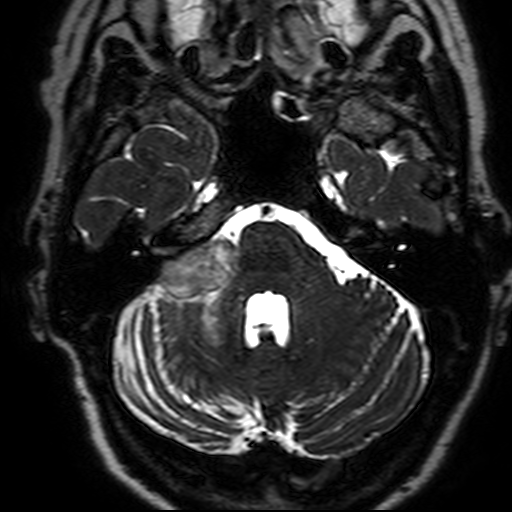
Axial 3 T MRI through the temporal bones and posterior fossa of a woman; standard radiological display. The slices are somewhat oblique; heights and depths follow the stack.
T2-weighted 3D DRIVE image, slice 51/76 from the bottom; slice spacing 0.5 mm.
Findings:
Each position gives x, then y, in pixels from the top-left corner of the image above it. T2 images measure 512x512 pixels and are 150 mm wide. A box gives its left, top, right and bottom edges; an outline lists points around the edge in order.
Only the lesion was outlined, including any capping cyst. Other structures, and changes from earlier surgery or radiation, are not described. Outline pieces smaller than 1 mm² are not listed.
On the patient's right side there is an acoustic neuroma (vestibular schwannoma): outline (x=241, y=253), (x=225, y=236), (x=209, y=240), (x=181, y=258), (x=165, y=262), (x=158, y=282), (x=170, y=295), (x=182, y=300), (x=201, y=293), (x=214, y=292), (x=235, y=279), (x=240, y=270). It measures 26 x 15 mm on this slice (longest diameter and the width at right angles to it). Compared with the bright fluid it appears gray.
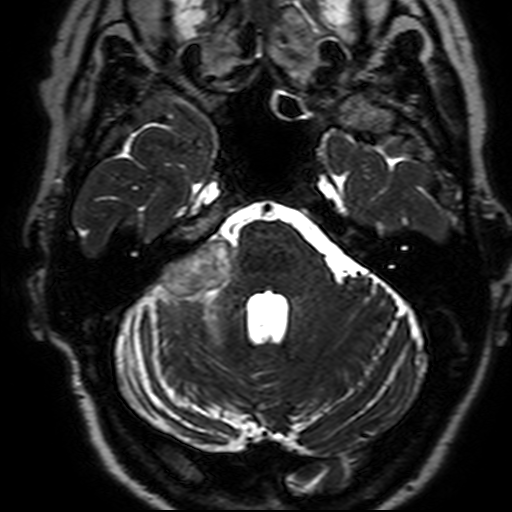
1 mm higher: slice 53/76.
The tumor on this image: outline (x=238, y=249), (x=224, y=237), (x=207, y=241), (x=185, y=258), (x=166, y=263), (x=159, y=281), (x=168, y=292), (x=180, y=298), (x=193, y=298), (x=202, y=292), (x=213, y=293), (x=222, y=289), (x=236, y=274), (x=239, y=262). It measures 25 x 15 mm on this slice (longest diameter and the width at right angles to it). Compared with the bright fluid it appears gray.
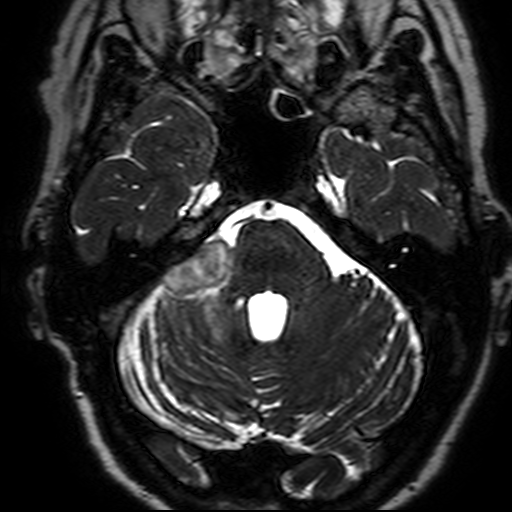
1 mm higher: slice 55/76.
The tumor on this image: outline (x=236, y=249), (x=231, y=248), (x=225, y=239), (x=205, y=243), (x=196, y=254), (x=175, y=263), (x=162, y=276), (x=162, y=281), (x=166, y=288), (x=178, y=294), (x=191, y=294), (x=211, y=289), (x=222, y=283), (x=233, y=269). It measures 24 x 13 mm on this slice (longest diameter and the width at right angles to it). Compared with the bright fluid it appears gray.
Impression:
These levels pass through the upper part of the tumor, which is 18 mm tall in all.